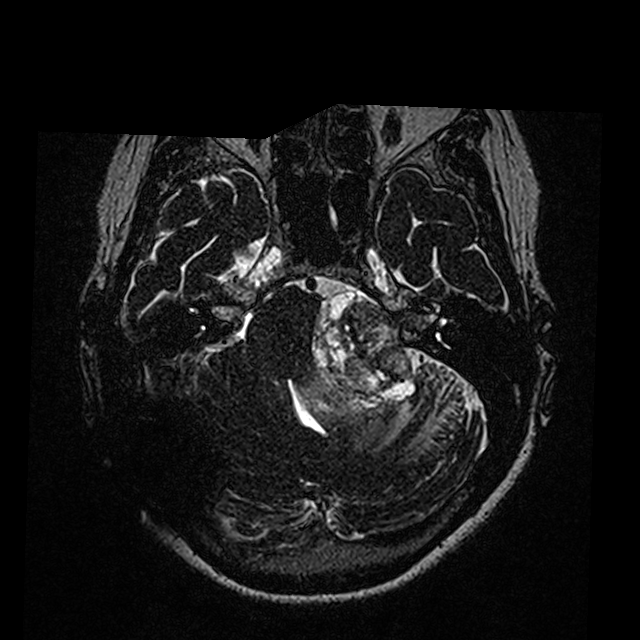
Routine MRI of the internal auditory meatuses and cerebellopontine angles, axial plane, 1.5 T, female patient. The patient's left is on the viewer's right.
Slice 61 of 104, T2-weighted 3D SPACE (0.6 mm spacing, numbered from below).
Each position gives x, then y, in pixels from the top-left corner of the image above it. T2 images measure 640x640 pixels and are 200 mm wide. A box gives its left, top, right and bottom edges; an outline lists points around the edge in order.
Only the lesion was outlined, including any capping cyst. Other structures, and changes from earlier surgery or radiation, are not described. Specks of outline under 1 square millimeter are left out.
Vestibular schwannoma on the left, box {"x1": 310, "y1": 291, "x2": 430, "y2": 407}. It measures 42 x 38 mm on this slice (longest diameter and the width at right angles to it).
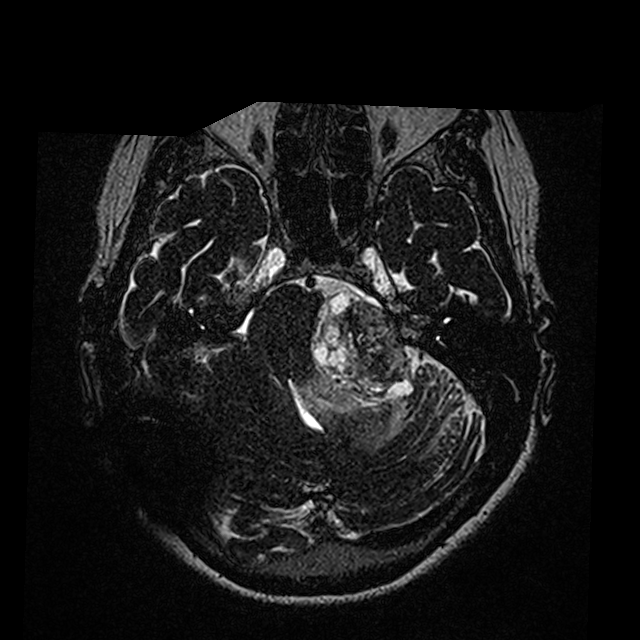
Slice 63 of 104.
Schwannoma, 2 parts, box {"x1": 310, "y1": 291, "x2": 413, "y2": 404}; box {"x1": 410, "y1": 314, "x2": 429, "y2": 329}.
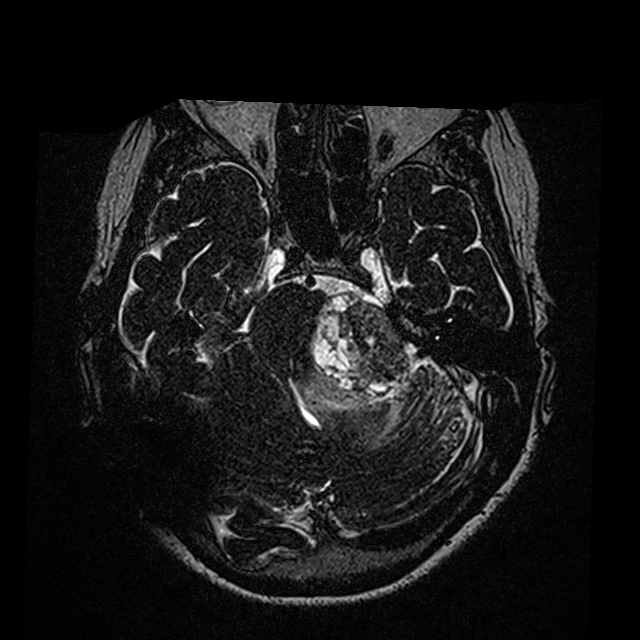
Slice 65 of 104.
Schwannoma, box {"x1": 310, "y1": 291, "x2": 411, "y2": 401}. It measures 37 x 29 mm on this slice (longest diameter and the width at right angles to it).
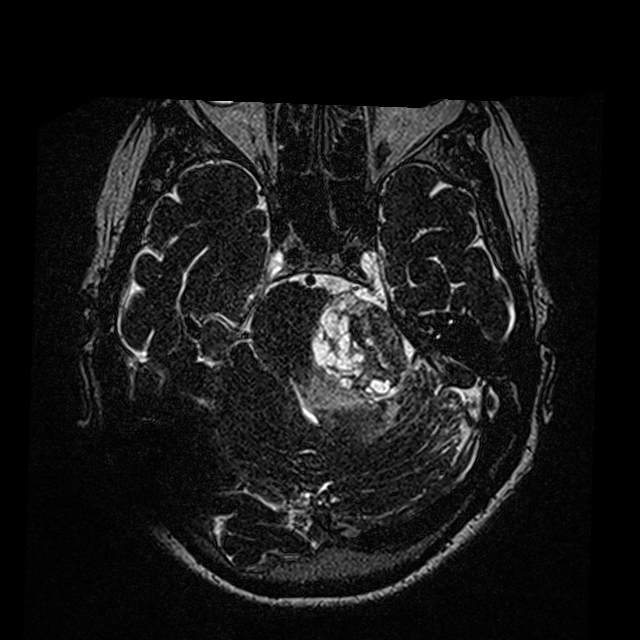
Slice 67 of 104.
Schwannoma, box {"x1": 310, "y1": 292, "x2": 409, "y2": 398}. It measures 37 x 28 mm on this slice (longest diameter and the width at right angles to it).
These levels pass through the upper part of the tumor, which is 44 mm tall in all.